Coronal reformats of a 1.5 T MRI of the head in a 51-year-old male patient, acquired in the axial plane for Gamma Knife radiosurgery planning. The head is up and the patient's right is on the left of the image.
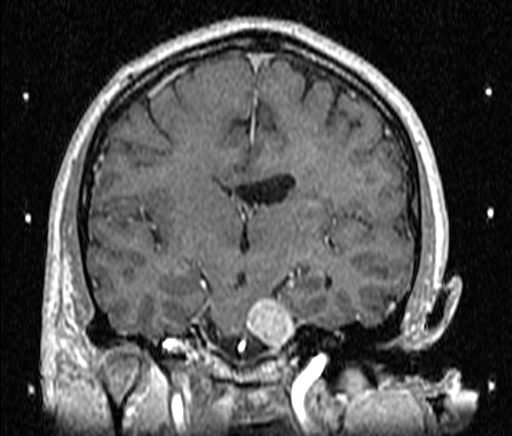
Post-gadolinium T1-weighted, coronal plane 1 of 3, front to back.
FINDINGS:
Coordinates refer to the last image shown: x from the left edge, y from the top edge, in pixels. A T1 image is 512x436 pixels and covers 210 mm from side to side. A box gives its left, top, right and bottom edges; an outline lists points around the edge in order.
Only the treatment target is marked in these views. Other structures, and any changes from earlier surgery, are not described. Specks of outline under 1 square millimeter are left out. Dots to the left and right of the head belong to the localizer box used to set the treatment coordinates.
Left vestibular schwannoma: box left=246, top=299, right=295, bottom=347. It measures 20 mm from side to side and 20 mm from top to bottom in this plane. It enhances strongly and fairly evenly.
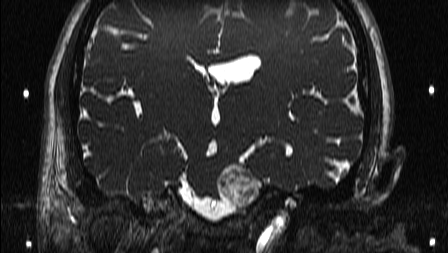
The same plane, thin-slice T2-weighted CISS.
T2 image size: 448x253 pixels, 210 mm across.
Schwannoma, box left=217, top=164, right=259, bottom=207. It measures 20 mm from side to side and 20 mm from top to bottom in this plane. Compared with the bright fluid it appears gray.
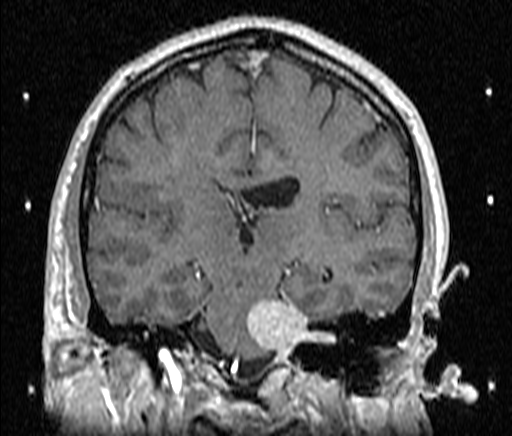
Post-gadolinium T1-weighted, coronal plane 2 of 3, front to back.
Schwannoma, box left=247, top=299, right=335, bottom=360. It measures 36 mm from side to side and 25 mm from top to bottom in this plane. Enhancement is strong and mostly uniform.
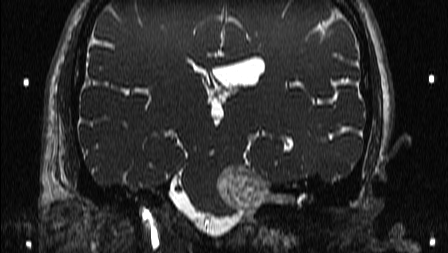
The same plane, thin-slice T2-weighted CISS.
Schwannoma, box left=217, top=165, right=294, bottom=218. It measures 36 mm from side to side and 25 mm from top to bottom in this plane. It is darker than the cerebrospinal fluid.
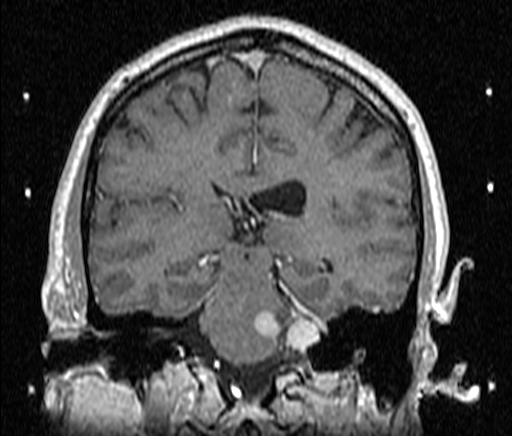
Post-gadolinium T1-weighted, coronal plane 3 of 3, front to back.
Schwannoma, 2 parts, box left=286, top=320, right=320, bottom=347; box left=255, top=312, right=280, bottom=336. Enhancement is strong and mostly uniform.
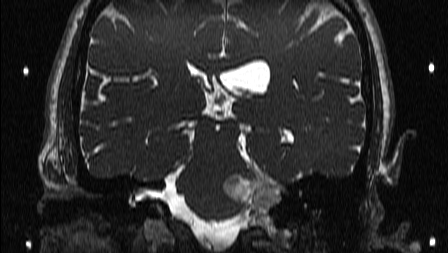
The same plane, thin-slice T2-weighted CISS.
Schwannoma, 2 parts, box left=251, top=183, right=281, bottom=207; box left=224, top=176, right=246, bottom=197. Its signal is lower than that of CSF on this sequence.
Summary:
From the outlines on all axial T1 slices, the tumor spans 37 mm from side to side, 22 mm from front to back and 26 mm from bottom to top; its volume is 5.2 cm³.